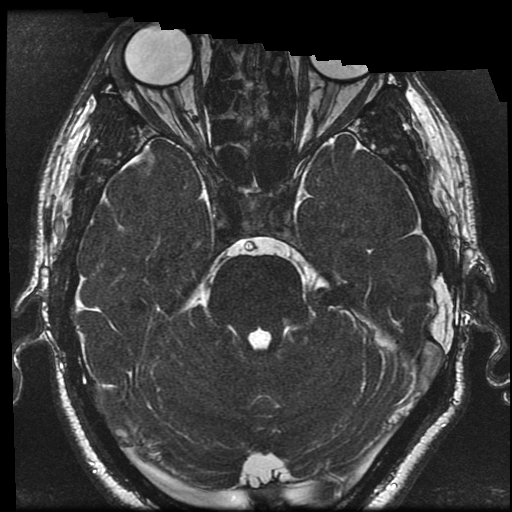
Axial MRI of the internal auditory canals at 1.5 T in a man, from routine clinical care. The patient's right is on the left of the image.
FIESTA, slice 46 of 64 (counted upward, 0.5 mm apart).
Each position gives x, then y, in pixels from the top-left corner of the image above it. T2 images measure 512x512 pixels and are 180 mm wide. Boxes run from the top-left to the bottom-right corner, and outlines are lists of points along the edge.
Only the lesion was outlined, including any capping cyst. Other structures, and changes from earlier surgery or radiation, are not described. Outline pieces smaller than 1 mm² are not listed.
On the patient's left side there is a vestibular schwannoma (acoustic neuroma): outline (336, 286), (331, 286), (330, 288), (319, 288), (317, 291), (314, 291), (314, 293), (312, 294), (312, 311), (318, 317), (322, 317), (325, 314), (325, 310), (331, 304), (341, 304), (345, 300), (345, 294), (341, 290), (339, 290). On this slice it is 13 mm along its longest axis and 9.5 mm across. Compared with the bright fluid it appears gray.
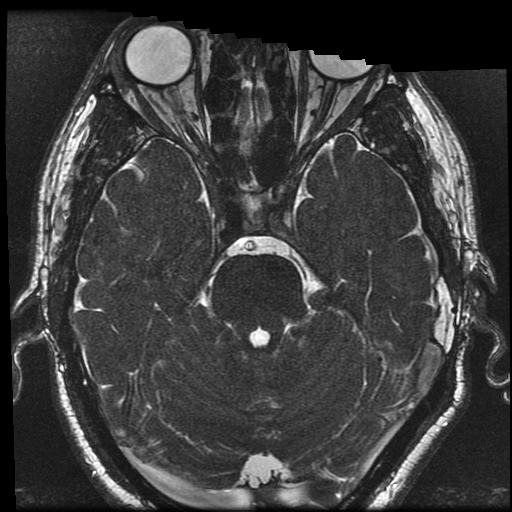
1 mm higher: slice 48/64.
Schwannoma, outline (329, 288), (322, 288), (322, 289), (314, 292), (309, 297), (309, 303), (311, 304), (311, 307), (315, 311), (322, 311), (329, 304), (340, 304), (339, 299), (332, 293), (332, 291). On this slice it is 11 mm along its longest axis and 8.9 mm across. It is darker than the cerebrospinal fluid.
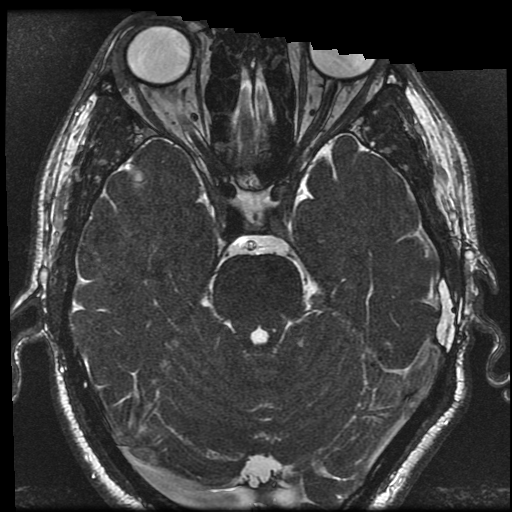
1 mm higher: slice 50/64.
Schwannoma, box [311, 291, 326, 309]. On this slice it is 6.6 mm along its longest axis and 5.2 mm across.
These levels pass through the upper part of a left vestibular schwannoma (acoustic neuroma) that spans 16 mm from bottom to top.